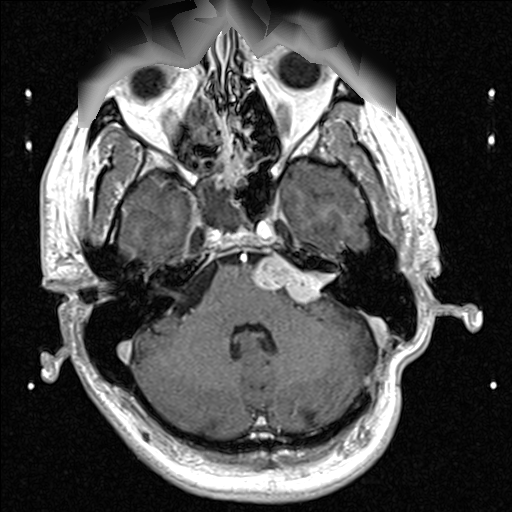
MRI through the posterior fossa, axial plane, 1.5 T. 51-year-old man; planning study for stereotactic radiosurgery. Anterior is up and the patient's left is on the viewer's right.
Post-gadolinium T1-weighted, slice 28 of 120 (counted upward, 1.5 mm apart).
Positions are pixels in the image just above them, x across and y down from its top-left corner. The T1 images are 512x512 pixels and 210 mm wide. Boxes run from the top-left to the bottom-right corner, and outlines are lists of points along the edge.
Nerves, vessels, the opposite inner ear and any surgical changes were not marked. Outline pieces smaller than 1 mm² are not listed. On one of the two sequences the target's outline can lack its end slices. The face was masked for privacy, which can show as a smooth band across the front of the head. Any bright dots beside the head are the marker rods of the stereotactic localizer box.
On the patient's left side there is an acoustic neuroma (vestibular schwannoma): outline [252, 279], [253, 272], [265, 258], [281, 257], [303, 273], [333, 275], [335, 277], [321, 289], [320, 297], [307, 303], [297, 301], [287, 291], [279, 288], [275, 290], [263, 289], [257, 286]. It measures 34 x 20 mm on this slice (longest diameter and the width at right angles to it). The lesion enhances.
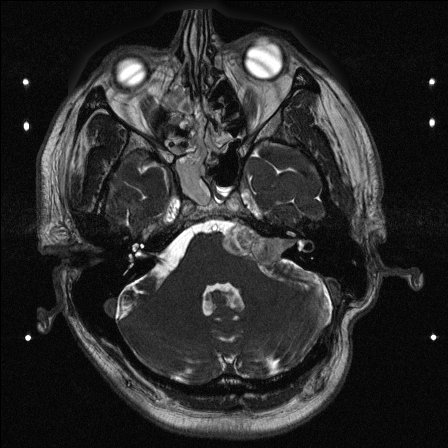
Nearly the same level, heavily T2-weighted 3D CISS, slice 18/80.
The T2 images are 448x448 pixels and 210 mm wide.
The tumor on this image: outline [294, 242], [281, 253], [281, 259], [270, 265], [262, 264], [253, 255], [248, 253], [234, 253], [228, 251], [223, 244], [224, 238], [230, 230], [234, 226], [248, 226], [267, 240], [283, 239]. It measures 33 x 19 mm on this slice (longest diameter and the width at right angles to it). Compared with the bright fluid it appears gray.
Left cochlea: box left=286, top=231, right=295, bottom=237.
Left acoustic neuroma (vestibular schwannoma), 34 x 20 mm at its widest on T1, 26 mm craniocaudally; volume 5.2 cm³.
The shortest distance from the tumor to the cochlea, over all slices, is 1.5 mm.